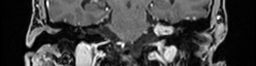
Coronal 1.5 T MRI through the temporal bones and posterior fossa of a male patient; standard radiological display. The slices were reformatted from a 3D acquisition.
Slice 13 of 30, contrast-enhanced T1-weighted (0.8 mm spacing, numbered from anterior to posterior).
Findings:
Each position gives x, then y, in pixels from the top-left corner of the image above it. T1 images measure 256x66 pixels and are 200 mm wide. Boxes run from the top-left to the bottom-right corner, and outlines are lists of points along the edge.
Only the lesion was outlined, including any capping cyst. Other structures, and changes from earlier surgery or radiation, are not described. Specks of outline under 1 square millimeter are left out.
Vestibular schwannoma (acoustic neuroma) on the left, outline (153 28), (154 29), (153 32), (154 32), (155 36), (157 36), (157 37), (158 36), (172 35), (172 33), (174 33), (174 29), (175 29), (172 26), (160 25), (160 23), (157 23), (157 25), (154 26), (154 28). On this slice it is 17 mm along its longest axis and 11 mm across. It enhances and is brighter than brain.
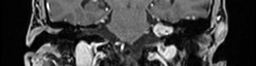
Slice 14 of 30.
Tumor: outline (153 28), (154 35), (158 38), (161 38), (161 36), (171 35), (174 32), (173 31), (174 28), (172 26), (162 25), (160 23), (157 23). On this slice it is 17 mm along its longest axis and 12 mm across. The lesion enhances.
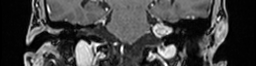
Slice 15 of 30.
Tumor: outline (153 26), (153 33), (157 38), (162 38), (163 36), (168 36), (173 32), (172 27), (167 26), (167 25), (163 25), (161 23), (156 23), (156 25). On this slice it is 16 mm along its longest axis and 12 mm across.
IMPRESSION:
The tumor is at its largest in this plane on slice 13: 17 x 11 mm. Over all slices it spans 13 mm from front to back, with a volume of 1.1 cm³.